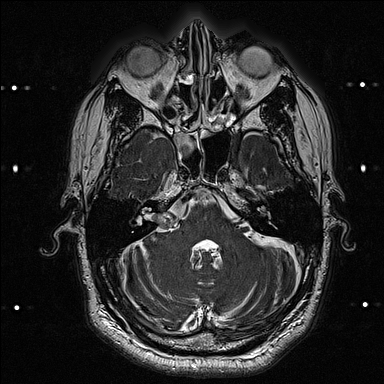
Axial MRI of the head at 1.5 T in a 51-year-old male patient, acquired for Gamma Knife radiosurgery planning. The patient's right is on the left of the image.
T2-weighted 3D turbo spin-echo, slice 15 of 40 (counted upward, 1.5 mm apart).
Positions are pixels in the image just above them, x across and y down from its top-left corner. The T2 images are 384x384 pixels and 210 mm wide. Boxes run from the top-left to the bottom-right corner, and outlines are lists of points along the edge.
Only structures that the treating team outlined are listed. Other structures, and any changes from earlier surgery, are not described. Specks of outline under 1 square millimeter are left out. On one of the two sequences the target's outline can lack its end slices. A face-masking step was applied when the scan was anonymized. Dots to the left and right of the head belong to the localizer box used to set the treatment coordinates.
On the patient's right side there is a vestibular schwannoma: box x1=151, y1=210, x2=177, y2=230. On this slice it is 14 mm along its longest axis and 11 mm across.
The right cochlea: box x1=142, y1=207, x2=151, y2=214.
This level passes through the middle part of a right vestibular schwannoma that spans 9 mm from bottom to top.
At their closest over all slices, the outlines of the tumor and the cochlea are 2 mm apart.